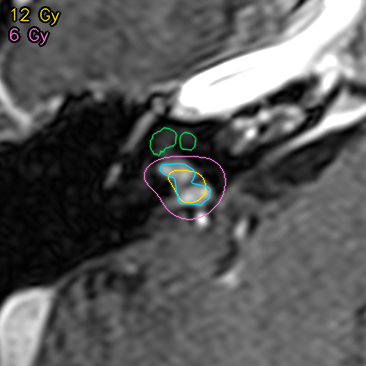
Radiosurgery plan review: outlines and dose lines on magnified axial MRI, field 50 mm wide, radiological orientation. 47-year-old male patient.
Lower level, post-gadolinium T1-weighted.
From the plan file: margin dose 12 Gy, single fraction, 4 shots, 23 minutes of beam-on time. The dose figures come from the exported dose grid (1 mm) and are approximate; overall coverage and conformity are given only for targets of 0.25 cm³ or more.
Cyan: the target, a right vestibular schwannoma. Yellow: the 12 Gy prescription isodose line. Pink: the 6 Gy line, half the prescription. Green: the right cochlea. On this slice about 67% of the target is inside the prescription isodose, and the rest lies outside it. The cochlea lies outside the 6 Gy line on this slice.
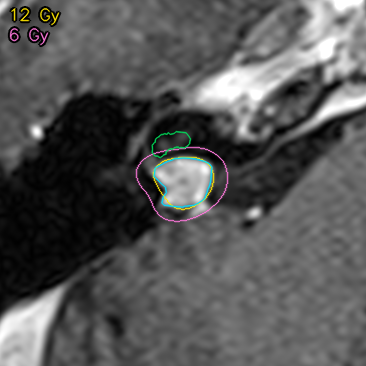
Level of the largest cross-section, post-gadolinium T1-weighted.
The prescription line covers about 98% of the target on this slice. The 6 Gy line crosses the cochlea on this slice.
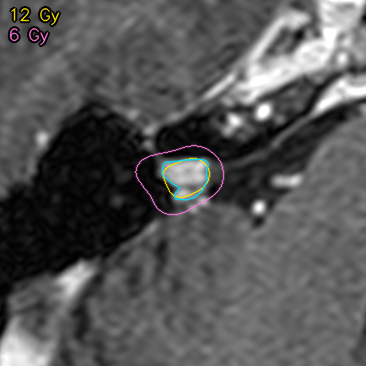
Upper level, post-gadolinium T1-weighted.
The prescription line covers about 89% of the target on this slice.
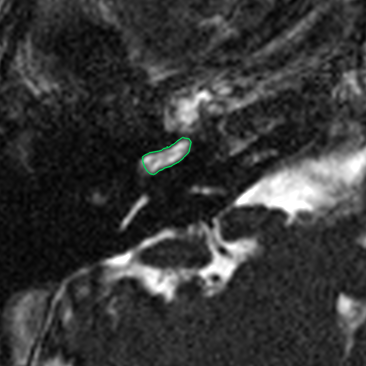
CISS, level of the cochlea.
The cochlea lies outside the 6 Gy line on this slice.
The target volume is 0.16 cm³. The highest dose in the grid is about 24 Gy.
Over all its slices, the cochlea receives a mean dose of about 2.2 Gy and a maximum of about 8.8 Gy.